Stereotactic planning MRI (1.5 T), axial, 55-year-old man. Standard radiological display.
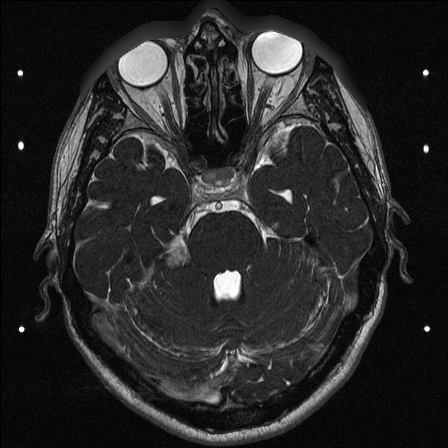
CISS, slice 42 of 80 (counted upward, 1.5 mm apart).
FINDINGS:
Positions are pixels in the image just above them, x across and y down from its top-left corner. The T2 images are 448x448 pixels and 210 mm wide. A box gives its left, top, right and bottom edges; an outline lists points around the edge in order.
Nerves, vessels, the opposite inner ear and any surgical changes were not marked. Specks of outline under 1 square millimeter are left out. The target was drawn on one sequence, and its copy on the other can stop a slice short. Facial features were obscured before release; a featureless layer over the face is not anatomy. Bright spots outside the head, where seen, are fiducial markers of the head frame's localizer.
Acoustic neuroma (vestibular schwannoma) on the right, box left=171, top=246, right=189, bottom=263. Longest in-plane diameter 8.8 mm, perpendicular width 7.9 mm. Its signal is lower than that of CSF on this sequence.
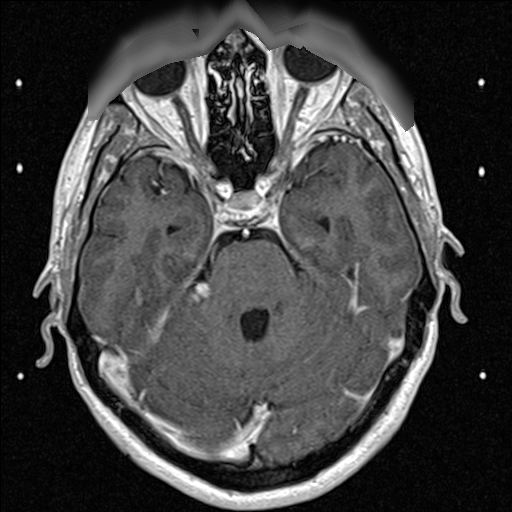
Contrast-enhanced T1-weighted 3D gradient-echo image at about the same level (slice 51 of 120).
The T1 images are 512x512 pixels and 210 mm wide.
Schwannoma, 2 parts, box left=196, top=283, right=210, bottom=297; box left=193, top=294, right=199, bottom=301. The lesion enhances.
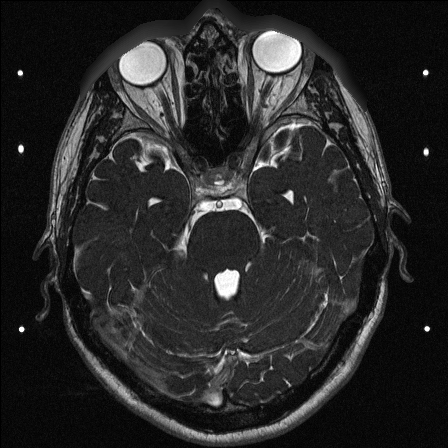
Next slice up, CISS (43 of 80).
Schwannoma, box left=177, top=250, right=185, bottom=257. Longest in-plane diameter 4 mm, perpendicular width 3.5 mm.
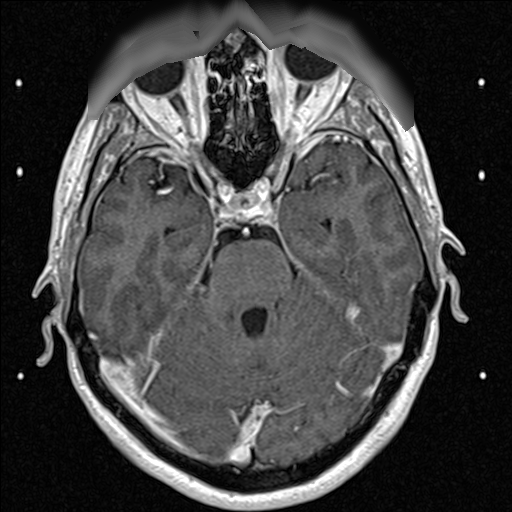
Contrast-enhanced T1-weighted 3D gradient-echo image at about the same level (slice 52 of 120).
Schwannoma, box left=200, top=287, right=204, bottom=291. Longest in-plane diameter 1.8 mm, perpendicular width 1.5 mm. This slice clips the upper edge of the tumor.
Impression:
These levels pass through the upper part of the tumor, which is 16 mm tall in all.